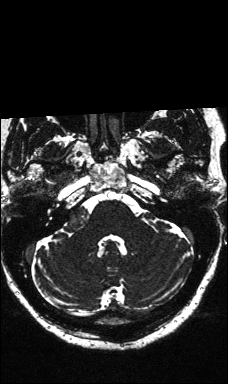
Routine clinical MRI of the inner ear region (axial, 1.5 T), woman; right side of the patient on the left.
High-resolution T2-weighted (CISS) image, slice 25/60 from the bottom; slice spacing 0.6 mm.
Findings:
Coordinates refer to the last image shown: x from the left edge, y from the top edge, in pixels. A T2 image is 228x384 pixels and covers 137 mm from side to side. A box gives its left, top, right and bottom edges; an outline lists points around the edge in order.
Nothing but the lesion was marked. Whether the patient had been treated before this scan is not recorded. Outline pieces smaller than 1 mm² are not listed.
On the patient's right side there is an acoustic neuroma (vestibular schwannoma): box [68, 205, 90, 232]. Longest in-plane diameter 16 mm, perpendicular width 13 mm. Compared with the bright fluid it appears gray.
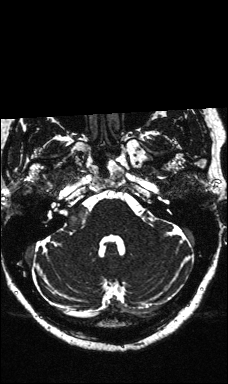
1.2 mm higher: slice 27/60.
Schwannoma, box [67, 204, 91, 231]. Longest in-plane diameter 18 mm, perpendicular width 14 mm. Its signal is lower than that of CSF on this sequence.
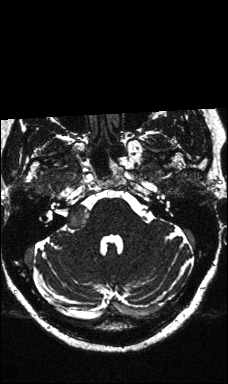
1.2 mm higher: slice 29/60.
Schwannoma, box [67, 204, 91, 229]. Longest in-plane diameter 16 mm, perpendicular width 14 mm.
Impression:
Right acoustic neuroma (vestibular schwannoma), 18 x 14 mm at its widest on T2, 13 mm craniocaudally; volume 1.4 cm³.